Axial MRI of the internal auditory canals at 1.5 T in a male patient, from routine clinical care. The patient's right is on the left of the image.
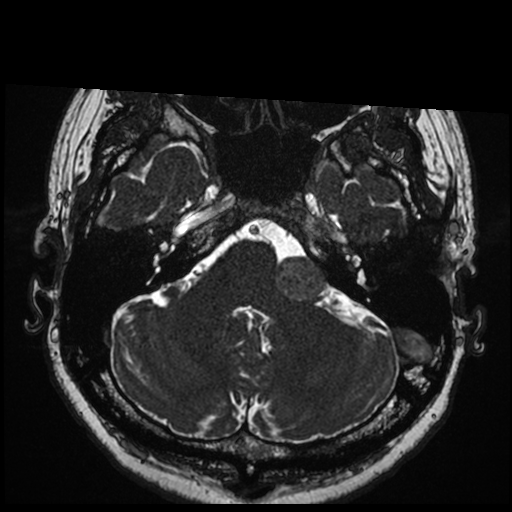
FIESTA image, slice 54/116 from the bottom; slice spacing 0.5 mm.
FINDINGS:
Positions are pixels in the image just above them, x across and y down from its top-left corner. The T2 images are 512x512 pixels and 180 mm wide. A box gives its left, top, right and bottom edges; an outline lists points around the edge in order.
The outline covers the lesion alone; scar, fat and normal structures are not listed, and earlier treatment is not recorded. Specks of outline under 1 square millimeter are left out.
Left acoustic neuroma (vestibular schwannoma): outline (285,258), (277,266), (275,277), (277,290), (288,301), (294,303), (310,301), (325,287), (326,276), (309,258), (301,256). Longest in-plane diameter 18 mm, perpendicular width 17 mm. Its signal is lower than that of CSF on this sequence.
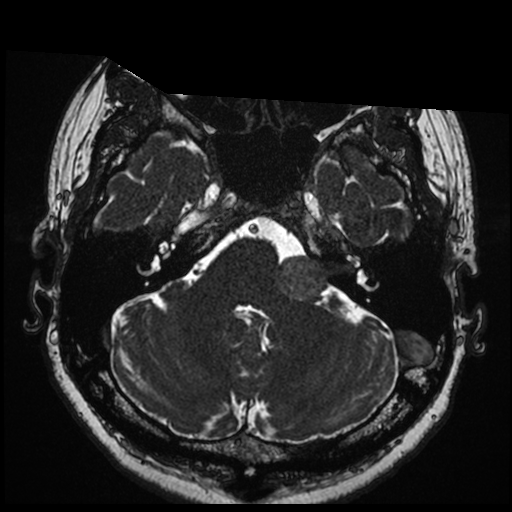
Slice 56 of 116, 1 mm higher.
The tumor on this image: outline (274,284), (277,290), (292,299), (316,301), (327,288), (327,281), (330,276), (340,272), (351,273), (354,272), (354,268), (351,264), (320,263), (305,256), (291,256), (277,266). Longest in-plane diameter 29 mm, perpendicular width 17 mm.
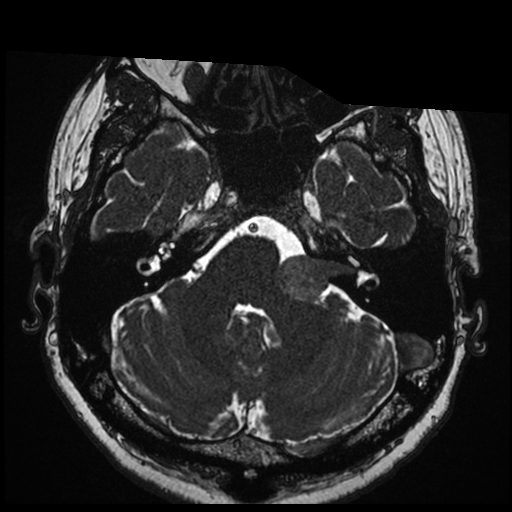
Slice 58 of 116, 1 mm higher.
The tumor on this image: outline (278,281), (280,290), (288,297), (302,303), (312,303), (328,288), (329,279), (332,276), (356,274), (357,270), (353,266), (334,261), (316,260), (300,254), (287,258), (281,263). Longest in-plane diameter 28 mm, perpendicular width 18 mm. It is darker than the cerebrospinal fluid.
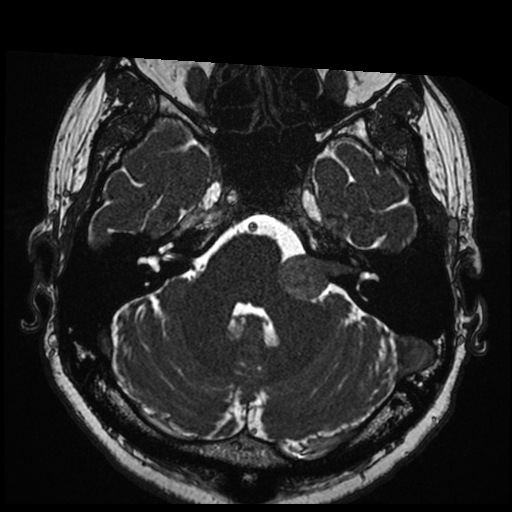
Slice 60 of 116, 1 mm higher.
The tumor on this image: outline (278,281), (280,287), (293,297), (302,301), (310,301), (320,296), (331,277), (340,274), (356,275), (361,273), (361,270), (344,266), (335,261), (324,261), (306,254), (298,254), (279,265). Longest in-plane diameter 29 mm, perpendicular width 17 mm.
Impression:
Left acoustic neuroma (vestibular schwannoma), 29 x 17 mm at its widest on T2, 18 mm craniocaudally; volume 2.9 cm³.